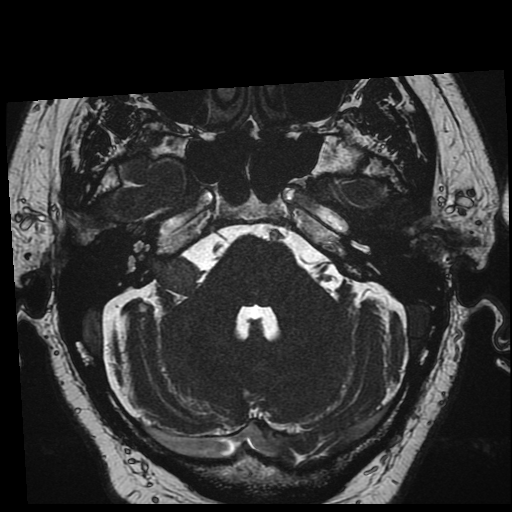
Routine MRI of the internal auditory meatuses and cerebellopontine angles, axial plane, 1.5 T, man. The patient's left is on the viewer's right.
Slice 24 of 64, heavily T2-weighted 3D FIESTA (0.5 mm spacing, numbered from below).
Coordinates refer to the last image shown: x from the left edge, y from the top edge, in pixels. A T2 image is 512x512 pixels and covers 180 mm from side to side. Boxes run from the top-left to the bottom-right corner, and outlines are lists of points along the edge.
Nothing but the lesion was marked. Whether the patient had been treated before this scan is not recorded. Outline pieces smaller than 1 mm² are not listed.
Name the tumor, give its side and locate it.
Acoustic neuroma (vestibular schwannoma) on the right, outline (148 258), (148 266), (153 269), (156 277), (164 287), (181 293), (188 293), (194 289), (199 276), (199 270), (196 265), (184 259), (159 261), (153 257). It measures 19 x 13 mm on this slice (longest diameter and the width at right angles to it). Its signal is lower than that of CSF on this sequence.
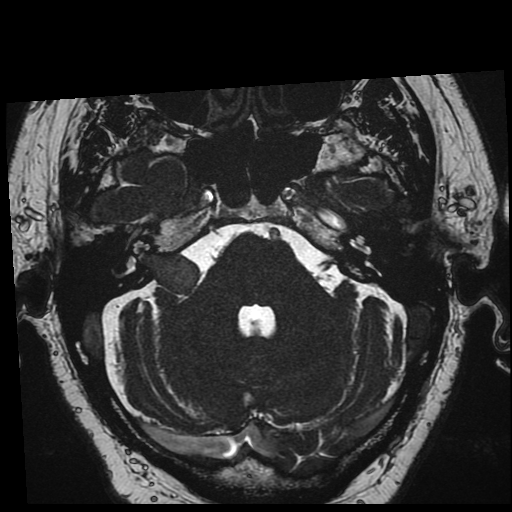
Slice 26 of 64, 1 mm higher.
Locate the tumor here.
Tumor: outline (142 257), (142 264), (150 269), (154 279), (162 285), (182 294), (189 294), (196 288), (200 277), (199 268), (183 256), (173 255), (164 257), (146 255). It measures 22 x 13 mm on this slice (longest diameter and the width at right angles to it). It is darker than the cerebrospinal fluid.
These levels pass through the lower part of the tumor, which is 16 mm tall in all.